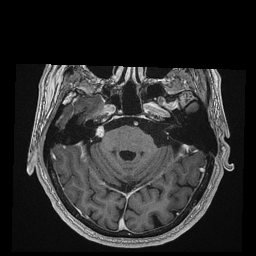
Axial 1.5 T MRI through the temporal bones and posterior fossa of a man; standard radiological display.
Post-gadolinium T1-weighted image, slice 37/116 from the bottom; slice spacing 1.5 mm.
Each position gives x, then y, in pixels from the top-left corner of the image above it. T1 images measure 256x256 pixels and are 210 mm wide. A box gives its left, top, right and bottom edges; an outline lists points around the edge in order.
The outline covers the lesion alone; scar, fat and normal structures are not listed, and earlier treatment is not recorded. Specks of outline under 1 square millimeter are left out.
There is a right-sided acoustic neuroma (vestibular schwannoma), box {"x1": 95, "y1": 126, "x2": 105, "y2": 138}. It measures 10 x 9.9 mm on this slice (longest diameter and the width at right angles to it). It enhances and is brighter than brain.
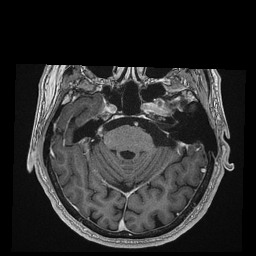
Slice 38 of 116, 1.5 mm higher.
Tumor: box {"x1": 97, "y1": 125, "x2": 103, "y2": 137}. It measures 10 x 6 mm on this slice (longest diameter and the width at right angles to it). The tumor's outline ends on this slice.
These levels pass through the upper part of a right acoustic neuroma (vestibular schwannoma) that spans 12 mm from bottom to top.